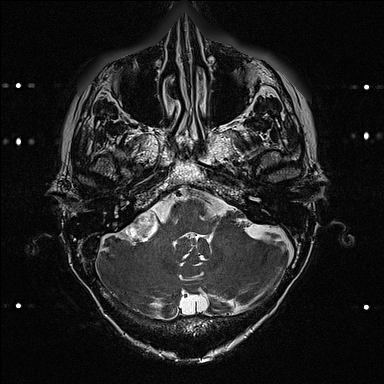
Stereotactic planning MRI (1.5 T), axial, 78-year-old female patient. Standard radiological display.
Slice 16 of 40, T2-weighted 3D turbo spin-echo (1.5 mm spacing, numbered from below).
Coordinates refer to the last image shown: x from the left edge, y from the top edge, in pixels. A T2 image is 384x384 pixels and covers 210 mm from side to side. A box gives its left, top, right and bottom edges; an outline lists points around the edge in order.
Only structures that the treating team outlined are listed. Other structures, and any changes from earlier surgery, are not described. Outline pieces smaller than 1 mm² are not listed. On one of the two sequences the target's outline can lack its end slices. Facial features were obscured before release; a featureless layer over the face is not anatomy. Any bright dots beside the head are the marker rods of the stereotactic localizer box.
Right acoustic neuroma (vestibular schwannoma): outline (155 213), (158 222), (157 227), (154 233), (143 241), (132 239), (128 233), (128 229), (134 219), (139 215), (146 211), (151 211). On this slice it is 19 mm along its longest axis and 13 mm across.
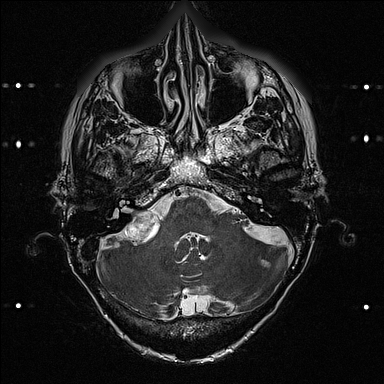
T2-weighted 3D turbo spin-echo, one slice higher (17/40).
Tumor: outline (156 215), (159 223), (159 228), (154 235), (143 242), (136 242), (131 240), (126 231), (128 224), (132 220), (133 211), (136 210), (150 211). On this slice it is 19 mm along its longest axis and 17 mm across.
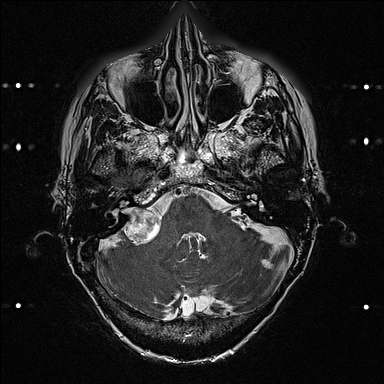
T2-weighted 3D turbo spin-echo, one slice higher (18/40).
Tumor: outline (160 230), (152 239), (143 242), (130 239), (126 231), (126 225), (130 219), (129 216), (123 212), (124 210), (134 207), (154 209), (157 211), (161 225). On this slice it is 22 mm along its longest axis and 21 mm across.
These levels pass through the lower part of a right acoustic neuroma (vestibular schwannoma) that spans 24 mm from bottom to top.